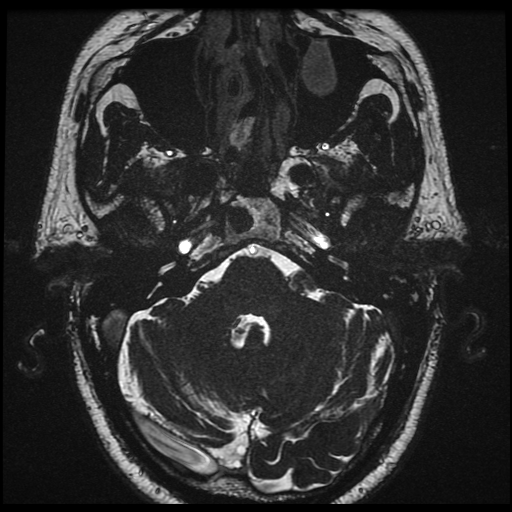
Axial MRI of the internal auditory canals at 1.5 T in a man, from routine clinical care. The patient's right is on the left of the image.
FIESTA, slice 28 of 64 (counted upward, 0.5 mm apart).
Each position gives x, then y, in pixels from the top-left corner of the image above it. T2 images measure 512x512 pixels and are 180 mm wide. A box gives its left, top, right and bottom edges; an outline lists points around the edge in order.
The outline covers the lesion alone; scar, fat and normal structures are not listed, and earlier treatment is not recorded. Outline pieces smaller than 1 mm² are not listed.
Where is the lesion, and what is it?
Vestibular schwannoma (acoustic neuroma) on the left, box {"left": 293, "top": 270, "right": 316, "bottom": 293}. Longest in-plane diameter 8.9 mm, perpendicular width 7.9 mm. Compared with the bright fluid it appears gray.
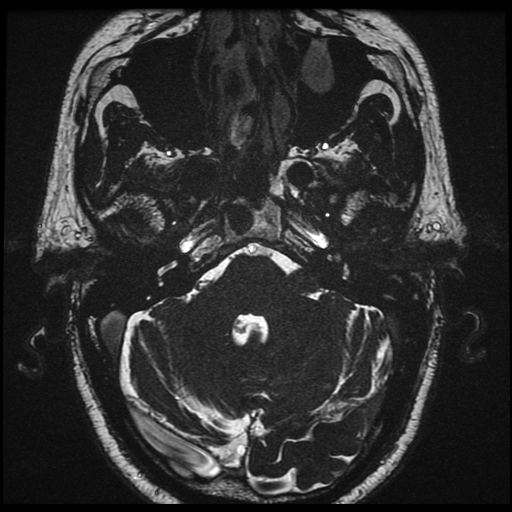
Slice 30 of 64.
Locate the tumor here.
The tumor on this image: box {"left": 289, "top": 268, "right": 321, "bottom": 293}. Longest in-plane diameter 12 mm, perpendicular width 9.5 mm. It is darker than the cerebrospinal fluid.
These levels pass through the lower part of the tumor, which is 10 mm tall in all.